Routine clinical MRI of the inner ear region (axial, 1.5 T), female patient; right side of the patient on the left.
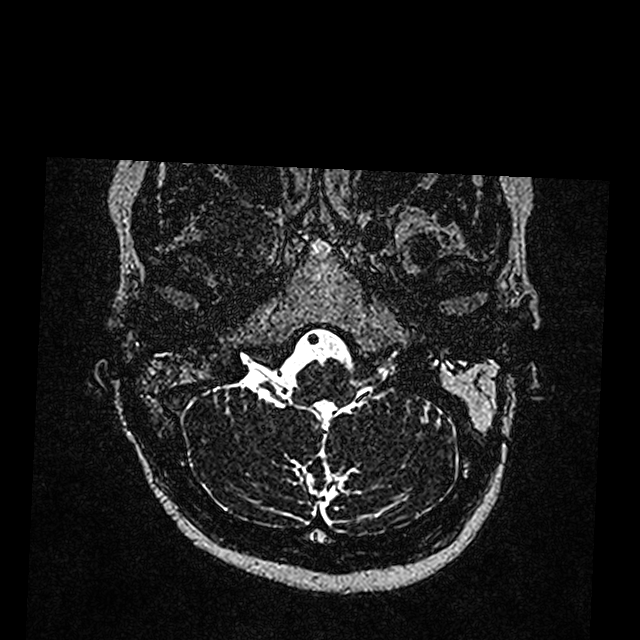
T2-weighted 3D SPACE, slice 21 of 72 (counted upward, 0.6 mm apart).
FINDINGS:
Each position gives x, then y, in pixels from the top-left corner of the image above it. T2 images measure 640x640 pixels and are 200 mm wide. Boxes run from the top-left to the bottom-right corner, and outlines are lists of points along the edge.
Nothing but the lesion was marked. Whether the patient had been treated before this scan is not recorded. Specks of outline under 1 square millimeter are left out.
Left vestibular schwannoma: box x1=354, y1=362, x2=369, y2=382. Longest in-plane diameter 6.5 mm, perpendicular width 5.6 mm. This is the lowest slice with a tumor outline.
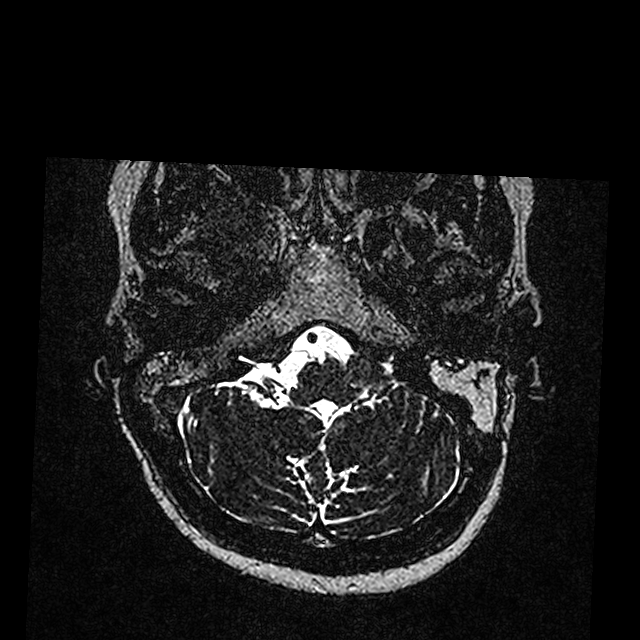
Slice 23 of 72, 1.2 mm higher.
Schwannoma, outline (x=349, y=357), (x=347, y=373), (x=351, y=374), (x=354, y=377), (x=358, y=377), (x=360, y=379), (x=365, y=380), (x=367, y=378), (x=381, y=376), (x=385, y=370), (x=385, y=367), (x=381, y=365), (x=377, y=365), (x=364, y=357), (x=360, y=357), (x=358, y=355), (x=350, y=355). Longest in-plane diameter 12 mm, perpendicular width 8.4 mm. Compared with the bright fluid it appears gray.
IMPRESSION:
These levels pass through the lower part of the tumor, which is 19 mm tall in all.